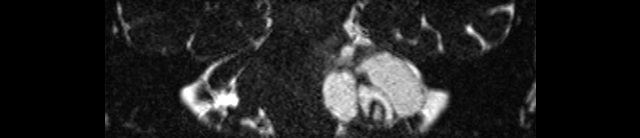
Coronal 1.5 T MRI through the temporal bones and posterior fossa of a man; standard radiological display. These are multiplanar reformats.
Slice 54 of 100, heavily T2-weighted (0.4 mm spacing, numbered from anterior to posterior).
FINDINGS:
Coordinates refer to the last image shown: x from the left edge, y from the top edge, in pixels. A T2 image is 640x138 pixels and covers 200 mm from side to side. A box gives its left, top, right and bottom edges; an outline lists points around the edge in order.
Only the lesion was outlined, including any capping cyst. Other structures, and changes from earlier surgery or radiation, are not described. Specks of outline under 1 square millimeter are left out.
There is a left-sided vestibular schwannoma, outline (326,59), (328,68), (323,71), (319,85), (326,118), (360,130), (381,130), (422,116), (425,90), (404,56), (382,47), (354,43), (339,47). It measures 35 x 29 mm on this slice (longest diameter and the width at right angles to it).
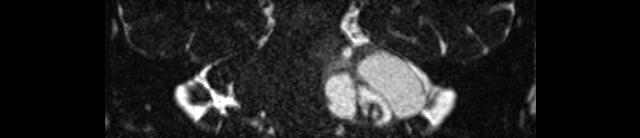
1.2 mm further back: slice 57/100.
Schwannoma, outline (325,60), (329,68), (324,71), (321,90), (329,118), (361,130), (381,130), (406,124), (412,117), (423,117), (426,89), (405,56), (386,48), (344,46). It measures 35 x 29 mm on this slice (longest diameter and the width at right angles to it).
IMPRESSION:
These levels pass through the middle part of the tumor, which measures 34 mm from front to back in all.